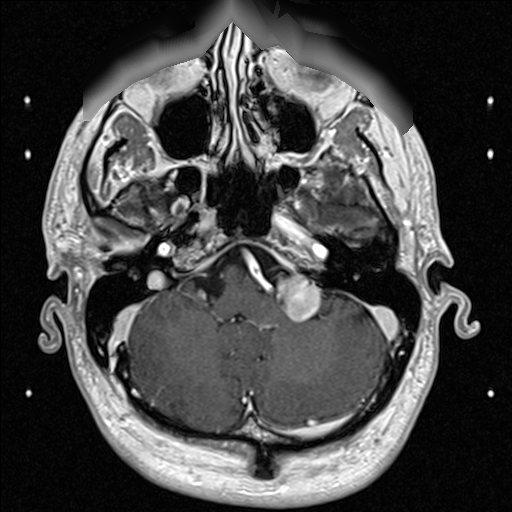
51-year-old man. Axial 1.5 T MRI through the skull base and posterior fossa, done to plan Gamma Knife treatment; right side of the patient on the left.
Contrast-enhanced T1-weighted, slice 33 of 120 (counted upward, 1.5 mm apart).
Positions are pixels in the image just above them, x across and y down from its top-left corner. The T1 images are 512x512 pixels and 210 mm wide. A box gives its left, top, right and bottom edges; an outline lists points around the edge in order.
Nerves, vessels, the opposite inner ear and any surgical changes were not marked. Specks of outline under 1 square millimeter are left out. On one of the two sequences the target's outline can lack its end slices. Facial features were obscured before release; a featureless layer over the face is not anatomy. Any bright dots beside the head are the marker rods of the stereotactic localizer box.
Left vestibular schwannoma: box x1=277, y1=274, x2=321, y2=322. On this slice it is 20 mm along its longest axis and 18 mm across. It enhances and is brighter than brain.
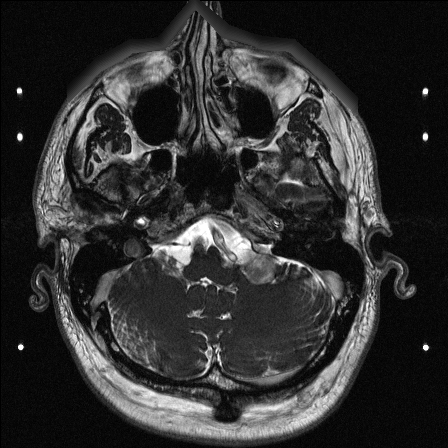
Nearly the same level, CISS, slice 31/80.
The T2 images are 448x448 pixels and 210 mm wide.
Schwannoma, box x1=242, y1=248, x2=276, y2=284. On this slice it is 17 mm along its longest axis and 16 mm across. Its signal is lower than that of CSF on this sequence.
This level passes through the lower part of a left vestibular schwannoma that spans 26 mm from bottom to top.